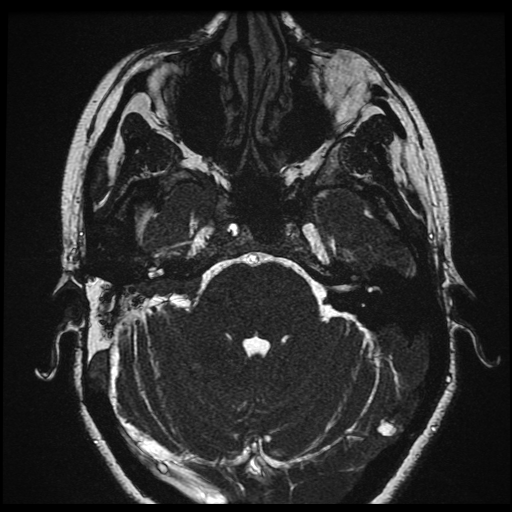
Routine MRI of the internal auditory meatuses and cerebellopontine angles, axial plane, 1.5 T, female patient. The patient's left is on the viewer's right.
Heavily T2-weighted 3D FIESTA, slice 50 of 84 (counted upward, 0.5 mm apart).
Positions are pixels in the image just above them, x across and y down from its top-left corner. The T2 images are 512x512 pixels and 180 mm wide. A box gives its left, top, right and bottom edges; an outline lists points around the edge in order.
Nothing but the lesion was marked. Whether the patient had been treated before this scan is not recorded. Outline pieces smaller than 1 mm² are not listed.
Vestibular schwannoma (acoustic neuroma) on the right, box left=136, top=277, right=202, bottom=301. On this slice it is 23 mm along its longest axis and 9.5 mm across. Its signal is lower than that of CSF on this sequence.
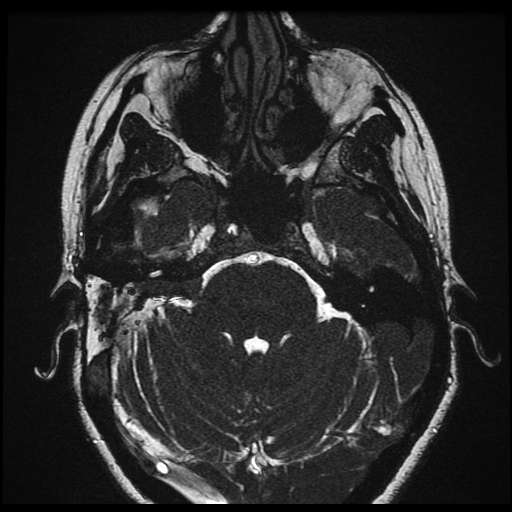
Slice 52 of 84.
The tumor on this image: box left=136, top=277, right=203, bottom=301. On this slice it is 24 mm along its longest axis and 9.4 mm across. Compared with the bright fluid it appears gray.
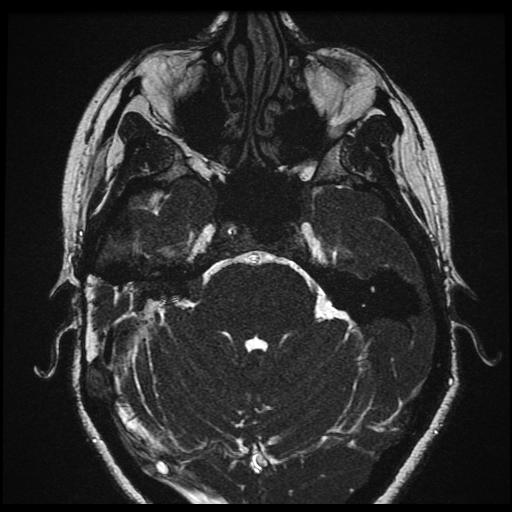
Slice 54 of 84.
The tumor on this image: outline [201, 278], [197, 276], [195, 279], [179, 282], [139, 281], [134, 284], [134, 288], [136, 290], [153, 291], [159, 288], [170, 287], [172, 284], [182, 284], [188, 291], [188, 295], [193, 300], [197, 300], [200, 297]. On this slice it is 24 mm along its longest axis and 9.5 mm across. It is darker than the cerebrospinal fluid.
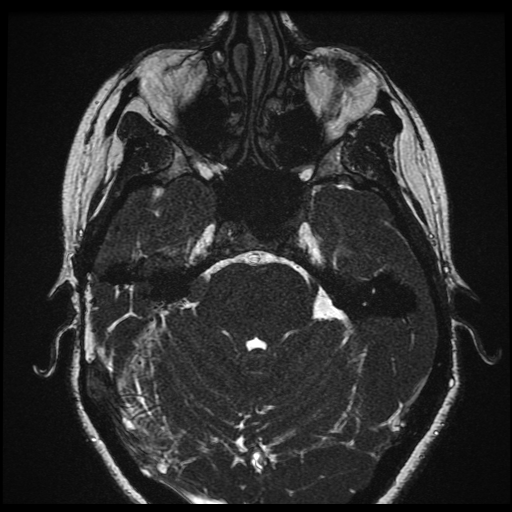
Slice 56 of 84.
The tumor on this image: 2 parts, box left=188, top=277, right=207, bottom=302; box left=134, top=282, right=152, bottom=294.
Largest axial size 26 x 9.3 mm, craniocaudal extent 20 mm, volume 1.0 cm³ (from the T2 outlines on all slices).